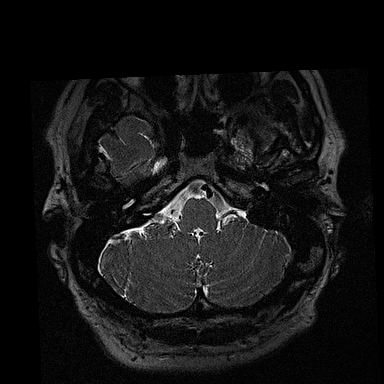
Routine MRI of the internal auditory meatuses and cerebellopontine angles, axial plane, 3 T, male patient. The patient's left is on the viewer's right.
High-resolution T2-weighted (SPACE) image, slice 18/60 from the bottom; slice spacing 0.5 mm.
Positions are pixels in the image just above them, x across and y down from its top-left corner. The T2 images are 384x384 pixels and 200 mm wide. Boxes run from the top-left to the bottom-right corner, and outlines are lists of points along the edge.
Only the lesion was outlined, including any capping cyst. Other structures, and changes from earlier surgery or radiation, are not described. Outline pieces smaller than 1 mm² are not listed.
There is a right-sided acoustic neuroma (vestibular schwannoma), box (x1=155 y1=214 x2=163 y2=221). Longest in-plane diameter 4.4 mm, perpendicular width 3.9 mm. This slice clips the lower edge of the tumor.
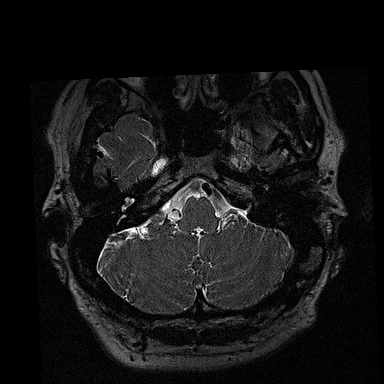
1 mm higher: slice 20/60.
Tumor: outline (161,211), (156,211), (155,214), (150,217), (150,220), (153,222), (159,222), (160,220), (162,220), (163,219), (163,213). Longest in-plane diameter 7.6 mm, perpendicular width 5.7 mm. Compared with the bright fluid it appears gray.
These levels pass through the lower part of a right acoustic neuroma (vestibular schwannoma) that spans 16 mm from bottom to top.